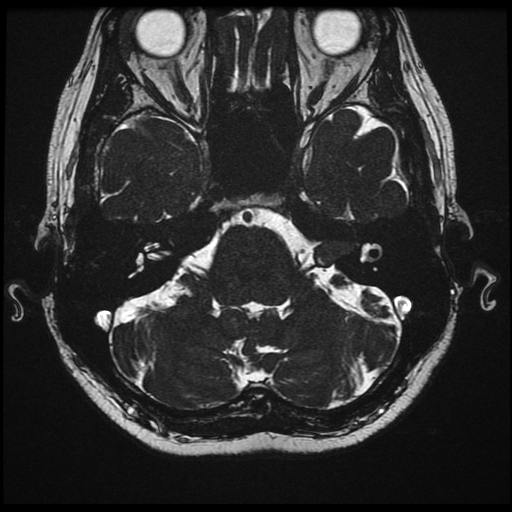
Axial MRI of the internal auditory canals at 1.5 T in a female patient, from routine clinical care. The patient's right is on the left of the image.
Heavily T2-weighted 3D FIESTA, slice 37 of 64 (counted upward, 0.5 mm apart).
Findings:
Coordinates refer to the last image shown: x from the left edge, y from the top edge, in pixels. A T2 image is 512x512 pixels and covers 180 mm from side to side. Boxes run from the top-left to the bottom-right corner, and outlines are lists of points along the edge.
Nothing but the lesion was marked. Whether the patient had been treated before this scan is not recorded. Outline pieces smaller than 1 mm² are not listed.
Vestibular schwannoma on the left, outline [359, 244], [357, 242], [345, 242], [339, 240], [322, 242], [315, 246], [315, 249], [313, 251], [313, 261], [318, 268], [326, 268], [332, 266], [335, 262], [341, 260], [349, 253], [356, 251], [359, 248]. On this slice it is 17 mm along its longest axis and 9.1 mm across. Its signal is lower than that of CSF on this sequence.
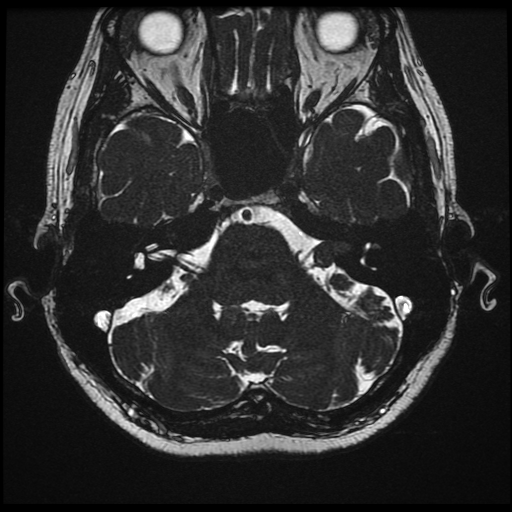
Slice 39 of 64.
Tumor: outline [352, 244], [347, 244], [344, 242], [330, 240], [330, 239], [324, 240], [322, 243], [315, 246], [315, 250], [314, 250], [315, 265], [319, 267], [331, 266], [332, 261], [335, 258], [346, 255], [353, 249]. On this slice it is 15 mm along its longest axis and 9.1 mm across. Compared with the bright fluid it appears gray.
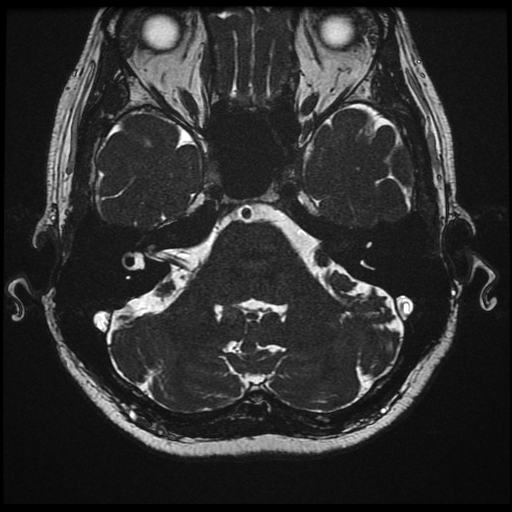
Slice 41 of 64.
Tumor: 2 parts, box left=315, top=249, right=328, bottom=267; box left=335, top=241, right=349, bottom=251. It is darker than the cerebrospinal fluid.
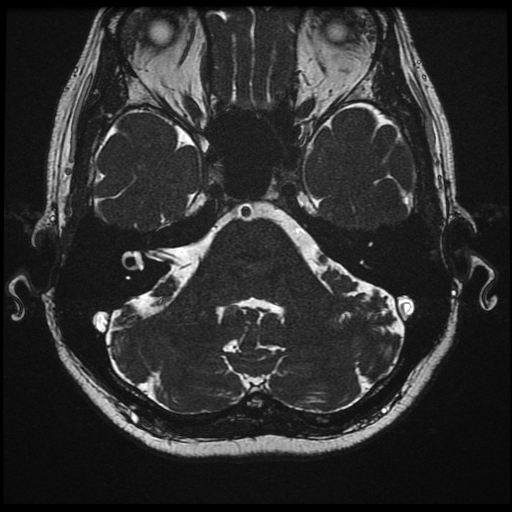
Slice 43 of 64.
Tumor: box left=319, top=255, right=326, bottom=262. On this slice it is 3.2 mm along its longest axis and 3.2 mm across. This is the highest slice with a tumor outline.
IMPRESSION:
Left vestibular schwannoma, 17 x 9.1 mm at its widest on T2, 7 mm craniocaudally; volume 0.41 cm³.